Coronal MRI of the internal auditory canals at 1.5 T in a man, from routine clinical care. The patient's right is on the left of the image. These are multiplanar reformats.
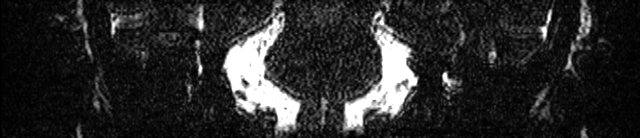
Heavily T2-weighted, slice 50 of 72 (counted from the front, 0.4 mm apart).
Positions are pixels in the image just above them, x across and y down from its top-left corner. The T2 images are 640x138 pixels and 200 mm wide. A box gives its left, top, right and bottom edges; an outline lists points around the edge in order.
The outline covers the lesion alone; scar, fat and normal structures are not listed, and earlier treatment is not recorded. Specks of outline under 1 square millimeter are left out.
Left vestibular schwannoma: box x1=407, y1=59, x2=431, y2=73. On this slice it is 8.3 mm along its longest axis and 4.3 mm across.
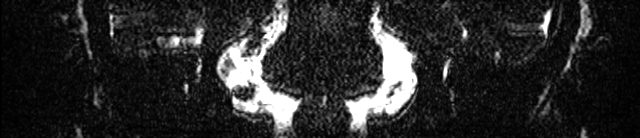
1.2 mm further back: slice 53/72.
The tumor on this image: box x1=411, y1=64, x2=426, y2=72. On this slice it is 5.3 mm along its longest axis and 3.3 mm across.
These levels pass through the back part of the tumor, which measures 10 mm from front to back in all.